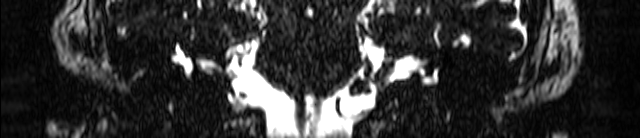
Coronal MRI of the internal auditory canals at 1.5 T in a man, from routine clinical care. The patient's right is on the left of the image. These are multiplanar reformats.
Slice 32 of 60, T2-weighted (0.4 mm spacing, numbered from anterior to posterior).
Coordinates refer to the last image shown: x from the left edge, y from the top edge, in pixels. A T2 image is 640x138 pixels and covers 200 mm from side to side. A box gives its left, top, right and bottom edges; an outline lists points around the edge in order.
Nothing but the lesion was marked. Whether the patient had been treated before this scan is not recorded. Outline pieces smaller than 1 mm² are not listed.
On the patient's left side there is a vestibular schwannoma: outline [397, 58], [385, 58], [382, 61], [383, 69], [381, 71], [366, 73], [365, 78], [356, 79], [350, 86], [351, 97], [370, 97], [370, 84], [372, 82], [377, 86], [377, 94], [381, 94], [385, 83], [388, 82], [386, 71], [394, 68]. Longest in-plane diameter 19 mm, perpendicular width 8.6 mm.
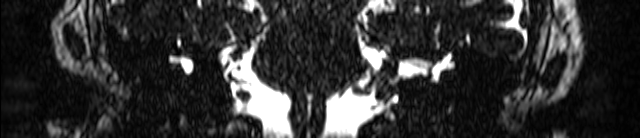
1.2 mm further back: slice 35/60.
Tumor: outline [399, 58], [387, 58], [380, 71], [374, 75], [373, 80], [369, 81], [365, 87], [359, 89], [352, 83], [351, 88], [354, 96], [368, 97], [374, 88], [377, 90], [376, 94], [386, 94], [389, 84], [397, 81]. Longest in-plane diameter 18 mm, perpendicular width 9.4 mm.
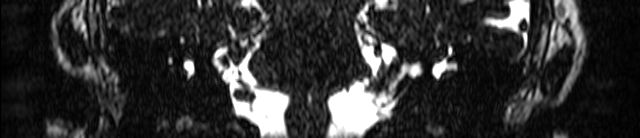
1.2 mm further back: slice 38/60.
Tumor: outline [398, 58], [394, 58], [392, 63], [380, 65], [378, 75], [366, 86], [367, 92], [373, 92], [375, 94], [388, 94], [390, 83], [400, 81], [397, 77], [398, 73], [400, 73], [401, 64], [399, 64]. Longest in-plane diameter 14 mm, perpendicular width 7.9 mm. Its signal is lower than that of CSF on this sequence.
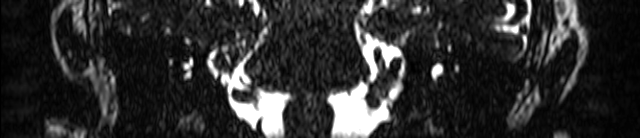
1.2 mm further back: slice 41/60.
Tumor: outline [401, 56], [394, 57], [389, 66], [386, 64], [380, 65], [377, 80], [368, 85], [367, 104], [370, 108], [378, 108], [381, 104], [380, 100], [388, 97], [389, 90], [394, 83], [400, 82], [394, 76], [401, 69]. Longest in-plane diameter 19 mm, perpendicular width 8.1 mm. Its signal is lower than that of CSF on this sequence.
These levels pass through the middle part of a left vestibular schwannoma that spans 15 mm from front to back.